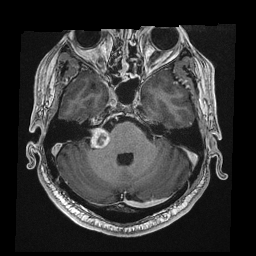
Routine clinical MRI of the inner ear region (axial, 1.5 T), male patient; right side of the patient on the left.
Contrast-enhanced T1-weighted image, slice 33/116 from the bottom; slice spacing 1.5 mm.
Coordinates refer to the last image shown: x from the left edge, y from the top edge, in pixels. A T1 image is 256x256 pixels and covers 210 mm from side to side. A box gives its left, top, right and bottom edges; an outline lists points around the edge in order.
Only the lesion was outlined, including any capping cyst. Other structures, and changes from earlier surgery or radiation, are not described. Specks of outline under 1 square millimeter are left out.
Vestibular schwannoma (acoustic neuroma) on the right, outline [89,129], [89,131], [92,133], [91,140], [90,140], [90,145], [92,148], [101,149], [101,148], [107,146], [110,143], [111,136], [105,129], [103,129], [103,128], [91,128], [91,129]. It measures 21 x 19 mm on this slice (longest diameter and the width at right angles to it). Enhancement is heterogeneous, with some poorly enhancing parts.
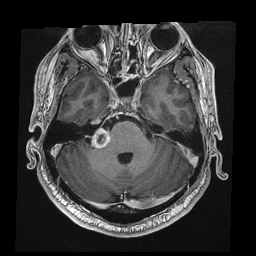
1.5 mm higher: slice 34/116.
The tumor on this image: outline [98,128], [96,130], [96,132], [91,137], [91,146], [93,146], [97,149], [103,149], [111,141], [111,136], [110,136], [110,133], [108,131], [106,131], [104,128]. It measures 19 x 17 mm on this slice (longest diameter and the width at right angles to it).
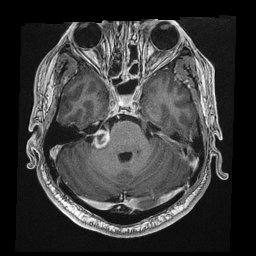
1.5 mm higher: slice 35/116.
The tumor on this image: outline [106,130], [98,130], [94,134], [94,137], [92,139], [91,144], [95,149], [98,149], [98,150], [103,149], [110,142], [110,133]. It measures 18 x 14 mm on this slice (longest diameter and the width at right angles to it).
These levels pass through the middle part of a right vestibular schwannoma (acoustic neuroma) that spans 18 mm from bottom to top.